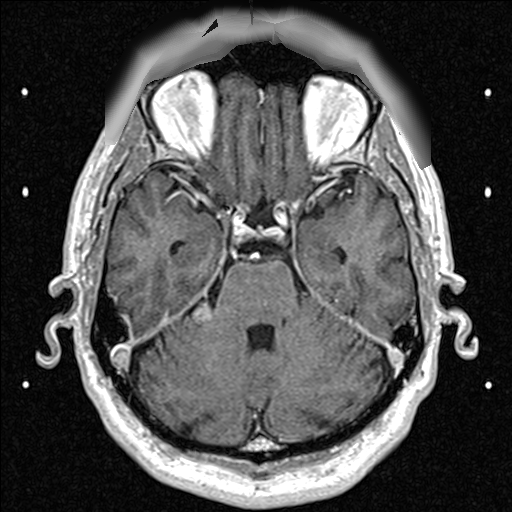
Axial MRI of the head at 1.5 T in a 65-year-old man, acquired for Gamma Knife radiosurgery planning. The patient's right is on the left of the image.
Slice 41 of 120, T1-weighted with contrast (1.5 mm spacing, numbered from below).
FINDINGS:
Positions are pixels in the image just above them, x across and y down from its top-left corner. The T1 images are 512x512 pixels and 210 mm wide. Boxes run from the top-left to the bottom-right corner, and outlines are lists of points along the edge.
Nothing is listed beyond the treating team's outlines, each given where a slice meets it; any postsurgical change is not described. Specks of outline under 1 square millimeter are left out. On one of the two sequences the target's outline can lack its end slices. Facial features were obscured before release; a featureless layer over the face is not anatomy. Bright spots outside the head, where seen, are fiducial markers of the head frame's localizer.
On the patient's right side there is a vestibular schwannoma (acoustic neuroma): box {"x1": 198, "y1": 303, "x2": 212, "y2": 322}. Longest in-plane diameter 8.5 mm, perpendicular width 5.7 mm. Enhancement is strong and mostly uniform.
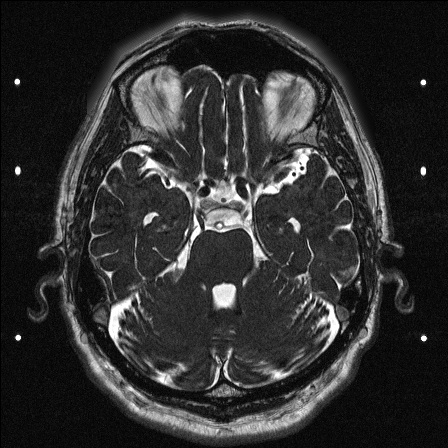
Heavily T2-weighted 3D CISS image at about the same level (slice 31 of 80).
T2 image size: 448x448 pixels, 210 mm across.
Schwannoma, box {"x1": 170, "y1": 269, "x2": 179, "y2": 281}. Longest in-plane diameter 6.2 mm, perpendicular width 4.5 mm.
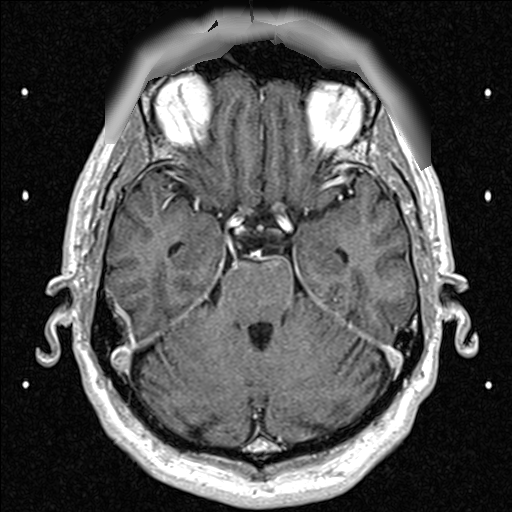
T1-weighted with contrast, one slice higher (42/120).
Schwannoma, box {"x1": 199, "y1": 309, "x2": 207, "y2": 318}. Longest in-plane diameter 4.1 mm, perpendicular width 3.4 mm. This slice clips the upper edge of the tumor.
Summary:
These levels pass through the upper part of the tumor, which is 18 mm tall in all.